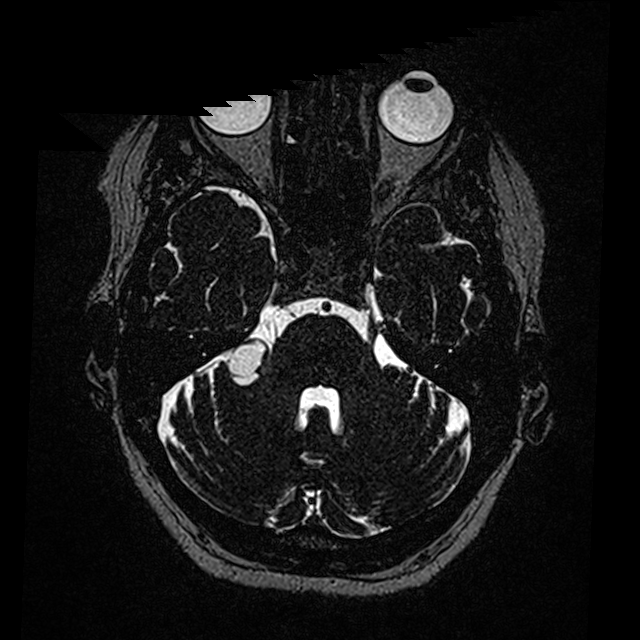
Routine MRI of the internal auditory meatuses and cerebellopontine angles, axial plane, 1.5 T, woman. The patient's left is on the viewer's right. The slices are somewhat oblique; heights and depths follow the stack.
Heavily T2-weighted, slice 41 of 72 (counted upward, 0.6 mm apart).
Findings:
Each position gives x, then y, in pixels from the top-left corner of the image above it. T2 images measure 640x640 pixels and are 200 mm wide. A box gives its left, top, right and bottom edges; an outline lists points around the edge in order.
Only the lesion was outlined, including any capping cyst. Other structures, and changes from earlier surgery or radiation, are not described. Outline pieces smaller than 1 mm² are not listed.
On the patient's right side there is a vestibular schwannoma: outline (x=259, y=337), (x=250, y=337), (x=236, y=345), (x=228, y=357), (x=228, y=376), (x=230, y=381), (x=237, y=387), (x=251, y=387), (x=257, y=384), (x=267, y=370), (x=268, y=348), (x=265, y=342). On this slice it is 17 mm along its longest axis and 13 mm across.
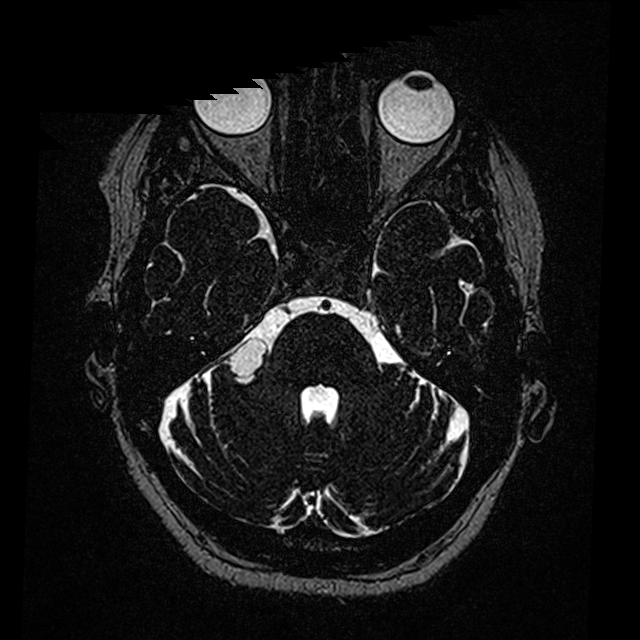
Slice 43 of 72, 1.2 mm higher.
Schwannoma, outline (x=261, y=339), (x=255, y=337), (x=247, y=339), (x=224, y=360), (x=226, y=370), (x=240, y=385), (x=249, y=385), (x=254, y=382), (x=265, y=367), (x=268, y=349). On this slice it is 16 mm along its longest axis and 12 mm across.
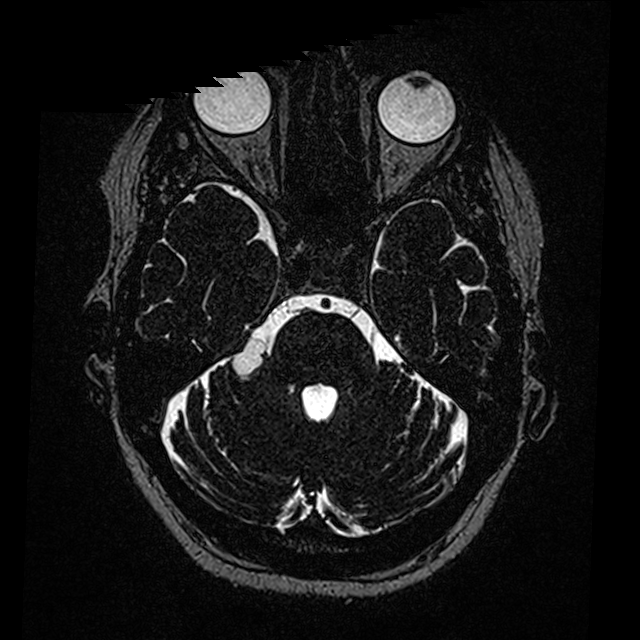
Slice 45 of 72, 1.2 mm higher.
Schwannoma, outline (x=255, y=337), (x=247, y=340), (x=242, y=350), (x=234, y=354), (x=231, y=358), (x=232, y=369), (x=239, y=377), (x=247, y=378), (x=251, y=373), (x=255, y=372), (x=265, y=364), (x=266, y=349), (x=264, y=342). On this slice it is 14 mm along its longest axis and 9.4 mm across.
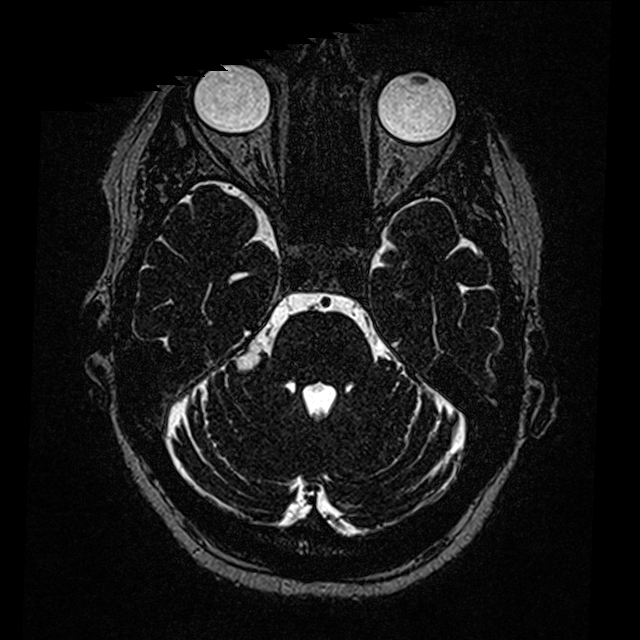
Slice 47 of 72, 1.2 mm higher.
Schwannoma, outline (x=259, y=343), (x=252, y=342), (x=251, y=344), (x=249, y=344), (x=246, y=351), (x=238, y=354), (x=235, y=357), (x=236, y=367), (x=239, y=371), (x=249, y=372), (x=249, y=371), (x=254, y=370), (x=255, y=368), (x=257, y=368), (x=258, y=366), (x=260, y=366), (x=263, y=362), (x=263, y=359), (x=262, y=359), (x=263, y=348). On this slice it is 11 mm along its longest axis and 8.1 mm across.
Impression:
These levels pass through the upper part of the tumor, which is 17 mm tall in all.